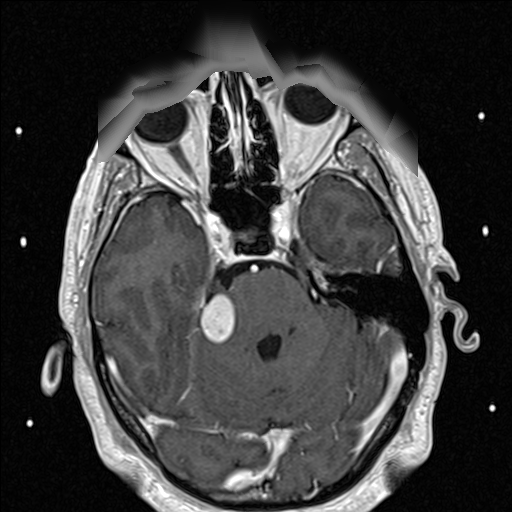
Stereotactic planning MRI (1.5 T), axial, 58-year-old male patient. Standard radiological display.
Post-gadolinium T1-weighted, slice 50 of 120 (counted upward, 1.5 mm apart).
Findings:
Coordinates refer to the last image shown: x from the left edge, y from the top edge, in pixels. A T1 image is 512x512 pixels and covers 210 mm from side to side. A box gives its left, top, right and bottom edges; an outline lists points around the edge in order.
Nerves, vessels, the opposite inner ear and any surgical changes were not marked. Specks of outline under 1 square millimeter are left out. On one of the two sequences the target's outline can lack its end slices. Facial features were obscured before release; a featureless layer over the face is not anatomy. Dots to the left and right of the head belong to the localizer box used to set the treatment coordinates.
Acoustic neuroma (vestibular schwannoma) on the right, outline [219, 294], [226, 295], [231, 300], [235, 312], [233, 333], [227, 340], [220, 343], [209, 340], [203, 333], [201, 325], [203, 310], [214, 297]. On this slice it is 20 mm along its longest axis and 14 mm across. The lesion enhances fairly homogeneously.
IMPRESSION:
This level passes through the upper part of the tumor, which is 24 mm tall in all.